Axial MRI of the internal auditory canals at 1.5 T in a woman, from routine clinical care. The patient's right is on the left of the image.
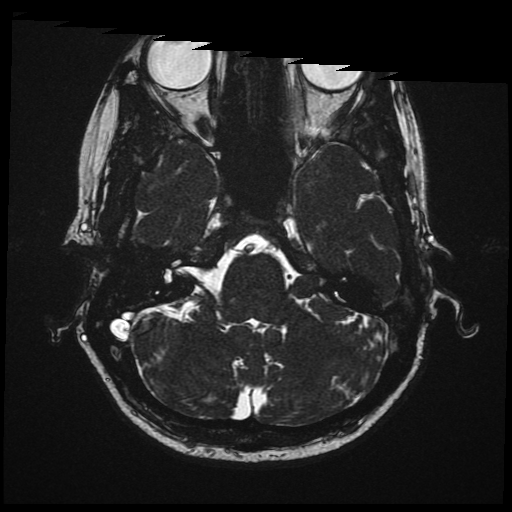
FIESTA, slice 37 of 64 (counted upward, 0.5 mm apart).
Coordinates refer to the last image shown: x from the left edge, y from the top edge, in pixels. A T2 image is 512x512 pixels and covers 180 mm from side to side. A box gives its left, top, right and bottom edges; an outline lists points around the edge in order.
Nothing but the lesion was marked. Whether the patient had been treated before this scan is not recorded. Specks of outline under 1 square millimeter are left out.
There is a left-sided acoustic neuroma (vestibular schwannoma), box {"left": 291, "top": 275, "right": 321, "bottom": 300}. On this slice it is 12 mm along its longest axis and 9.1 mm across. It is darker than the cerebrospinal fluid.
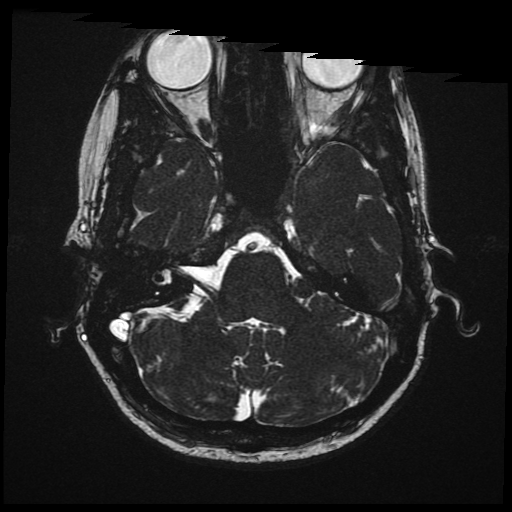
Slice 39 of 64, 1 mm higher.
The tumor on this image: box {"left": 291, "top": 278, "right": 315, "bottom": 299}. On this slice it is 8.7 mm along its longest axis and 7.7 mm across. Compared with the bright fluid it appears gray.
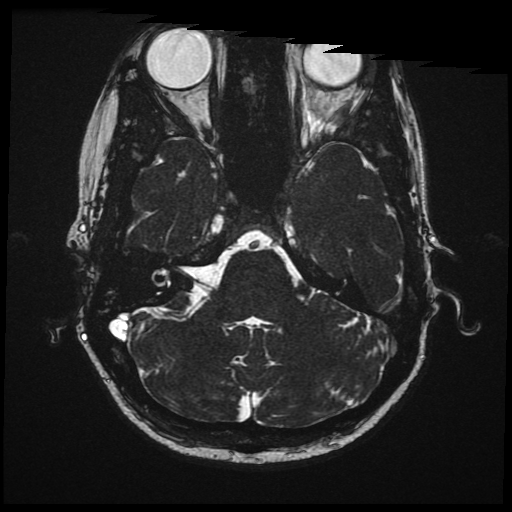
Slice 41 of 64, 1 mm higher.
The tumor on this image: box {"left": 296, "top": 283, "right": 312, "bottom": 299}. On this slice it is 6.1 mm along its longest axis and 5.5 mm across.
Largest axial size 12 x 9.1 mm, craniocaudal extent 6.5 mm, volume 0.29 cm³ (from the T2 outlines on all slices).